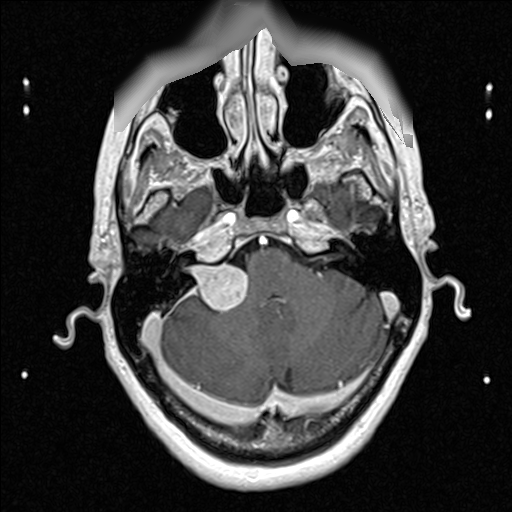
Stereotactic planning MRI (1.5 T), axial, 61-year-old female patient. Standard radiological display.
Post-gadolinium T1-weighted, slice 32 of 120 (counted upward, 1.5 mm apart).
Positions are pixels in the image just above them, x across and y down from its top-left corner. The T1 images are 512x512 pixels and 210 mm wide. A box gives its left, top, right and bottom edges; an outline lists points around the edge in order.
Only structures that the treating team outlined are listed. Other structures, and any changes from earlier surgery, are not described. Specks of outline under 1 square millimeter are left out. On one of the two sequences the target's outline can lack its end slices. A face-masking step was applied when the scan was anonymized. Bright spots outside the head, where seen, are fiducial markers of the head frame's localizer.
On the patient's right side there is an acoustic neuroma (vestibular schwannoma): box {"left": 190, "top": 265, "right": 248, "bottom": 311}. On this slice it is 26 mm along its longest axis and 19 mm across. The lesion enhances fairly homogeneously.
Right cochlea: box {"left": 178, "top": 257, "right": 190, "bottom": 265}.
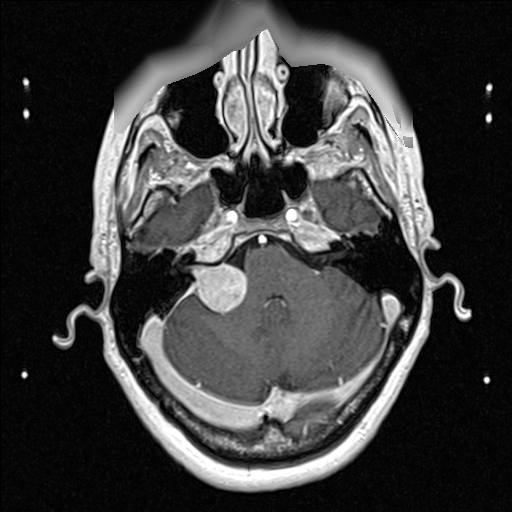
Next slice up, post-gadolinium T1-weighted (33 of 120).
Tumor: box {"left": 193, "top": 264, "right": 247, "bottom": 312}. On this slice it is 24 mm along its longest axis and 20 mm across. Enhancement is strong and mostly uniform.
Right cochlea: box {"left": 181, "top": 260, "right": 187, "bottom": 264}.
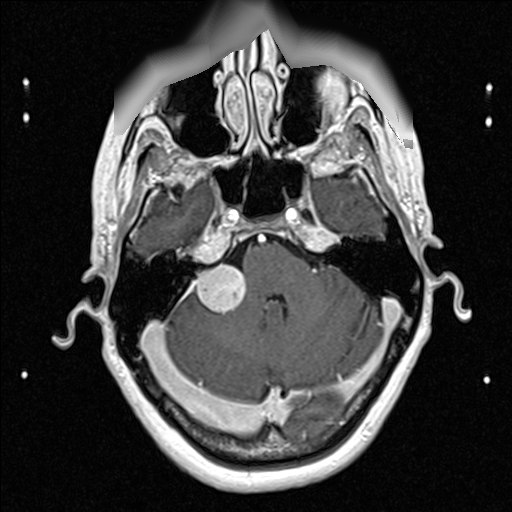
Next slice up, post-gadolinium T1-weighted (34 of 120).
Tumor: box {"left": 197, "top": 265, "right": 246, "bottom": 312}. On this slice it is 21 mm along its longest axis and 20 mm across.
Right acoustic neuroma (vestibular schwannoma), 26 x 19 mm at its widest on T1, 20 mm craniocaudally; volume 4.0 cm³.
At their closest over all slices, the outlines of the tumor and the cochlea are 2.2 mm apart.